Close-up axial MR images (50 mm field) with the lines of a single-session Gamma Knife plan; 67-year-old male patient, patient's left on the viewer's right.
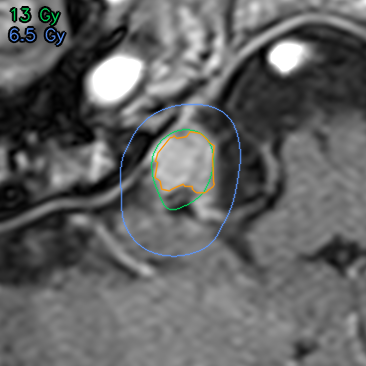
Lower level, contrast-enhanced T1-weighted.
FINDINGS:
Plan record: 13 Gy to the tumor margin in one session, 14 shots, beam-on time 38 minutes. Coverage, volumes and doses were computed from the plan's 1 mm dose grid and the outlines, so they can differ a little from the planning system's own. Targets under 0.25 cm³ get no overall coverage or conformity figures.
Orange: the target, a right vestibular schwannoma (acoustic neuroma). Green: the 13 Gy prescription isodose line. Blue: the 6.5 Gy line, half the prescription. The prescription line covers about 96% of the target on this slice.
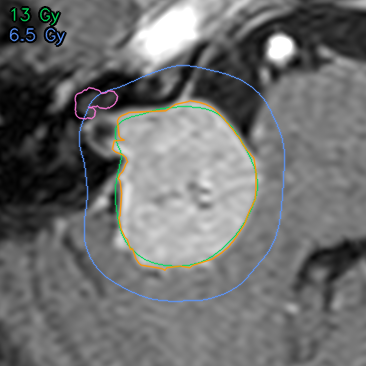
Contrast-enhanced T1-weighted, largest cross-section of the target.
The pink line outlines the right cochlea. The prescription line covers about 97% of the target on this slice. Part of the cochlea is inside the 6.5 Gy line here.
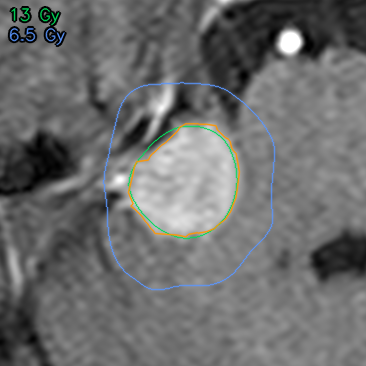
Contrast-enhanced T1-weighted, upper part of the target.
The prescription line covers about 95% of the target on this slice.
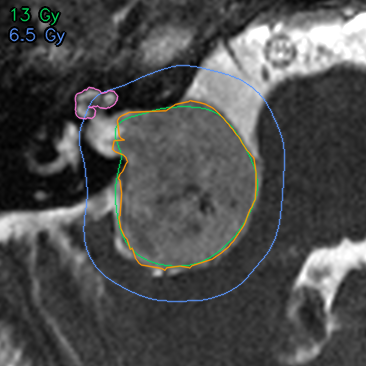
Heavily T2-weighted 3D CISS, level of the cochlea.
The prescription line covers about 97% of the target on this slice. Part of the cochlea is inside the 6.5 Gy line here.
Impression:
The target volume is 4.4 cm³ and the prescription isodose volume is 4.5 cm³. Coverage is about 96% and selectivity about 0.95, for a Paddick conformity index of about 0.91. The gradient index is about 2.6. The maximum dose is about 27 Gy, so the prescription falls on the 47% isodose.
Over all its slices, the cochlea receives a mean dose of about 6.5 Gy and a maximum of about 8.5 Gy.